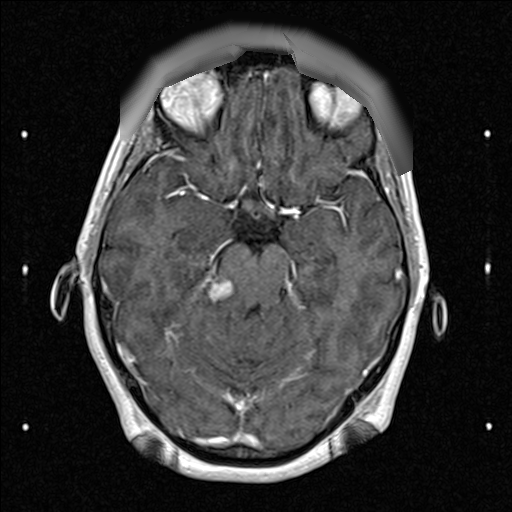
Axial MRI of the head at 1.5 T in a 48-year-old woman, acquired for Gamma Knife radiosurgery planning. The patient's right is on the left of the image.
Post-gadolinium T1-weighted, slice 49 of 120 (counted upward, 1.5 mm apart).
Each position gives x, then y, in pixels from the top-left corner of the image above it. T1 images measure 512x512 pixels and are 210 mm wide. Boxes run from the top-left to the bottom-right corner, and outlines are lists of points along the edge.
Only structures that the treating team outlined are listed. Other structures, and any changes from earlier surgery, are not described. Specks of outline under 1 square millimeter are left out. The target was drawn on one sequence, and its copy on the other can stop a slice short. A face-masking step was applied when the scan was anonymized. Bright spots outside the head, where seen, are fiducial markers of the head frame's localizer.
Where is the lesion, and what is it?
On the patient's right side there is an acoustic neuroma (vestibular schwannoma): box {"left": 208, "top": 280, "right": 233, "bottom": 302}. On this slice it is 11 mm along its longest axis and 9.1 mm across. The lesion enhances fairly homogeneously.
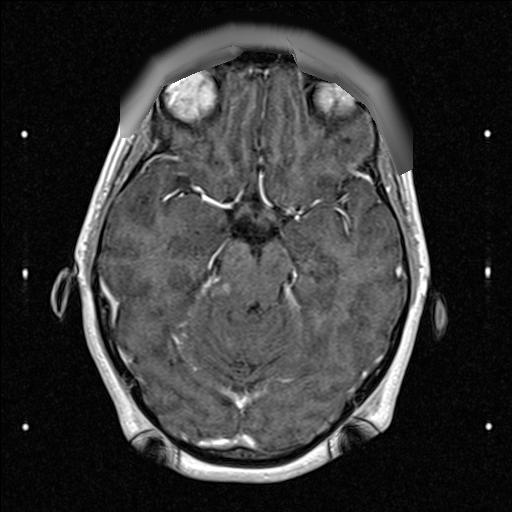
Next slice up, post-gadolinium T1-weighted (50 of 120).
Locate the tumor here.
The tumor on this image: box {"left": 222, "top": 283, "right": 230, "bottom": 293}. On this slice it is 4.3 mm along its longest axis and 3.7 mm across. The lesion enhances. This is the highest slice with a tumor outline.
These levels pass through the upper part of the tumor, which is 32 mm tall in all.